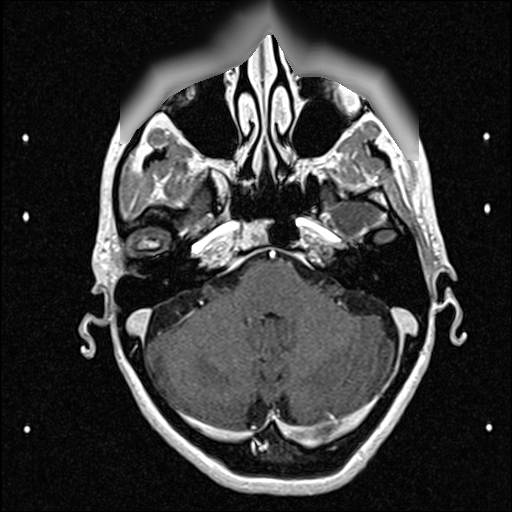
Axial MRI of the head at 1.5 T in a 54-year-old woman, acquired for Gamma Knife radiosurgery planning. The patient's right is on the left of the image.
Slice 39 of 160, T1-weighted with contrast (1 mm spacing, numbered from below).
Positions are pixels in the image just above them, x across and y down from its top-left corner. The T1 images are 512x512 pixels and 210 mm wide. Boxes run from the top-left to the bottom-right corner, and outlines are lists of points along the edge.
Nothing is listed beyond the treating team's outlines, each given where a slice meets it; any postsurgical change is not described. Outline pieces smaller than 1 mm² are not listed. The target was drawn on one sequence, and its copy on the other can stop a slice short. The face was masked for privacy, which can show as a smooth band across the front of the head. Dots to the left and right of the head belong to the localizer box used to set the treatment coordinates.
The left cochlea: box (x1=345 y1=255 x2=356 y2=263).
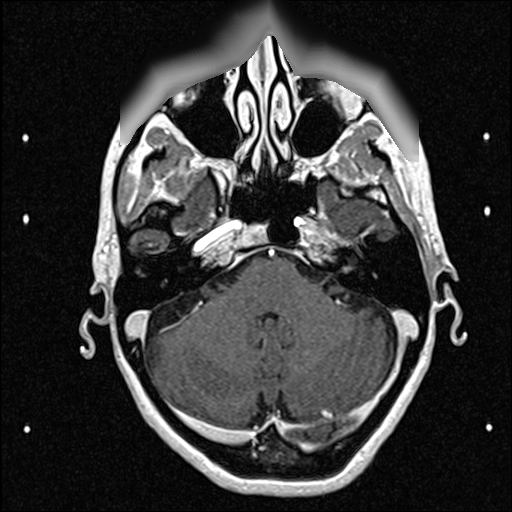
Next slice up, T1-weighted with contrast (40 of 160).
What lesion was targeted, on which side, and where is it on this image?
Acoustic neuroma (vestibular schwannoma) on the left, box (x1=344 y1=267 x2=349 y2=271). On this slice it is 1.9 mm along its longest axis and 1.7 mm across. It is bright after contrast. This is the lowest slice with a tumor outline.
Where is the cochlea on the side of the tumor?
The left cochlea: box (x1=345 y1=254 x2=359 y2=264).
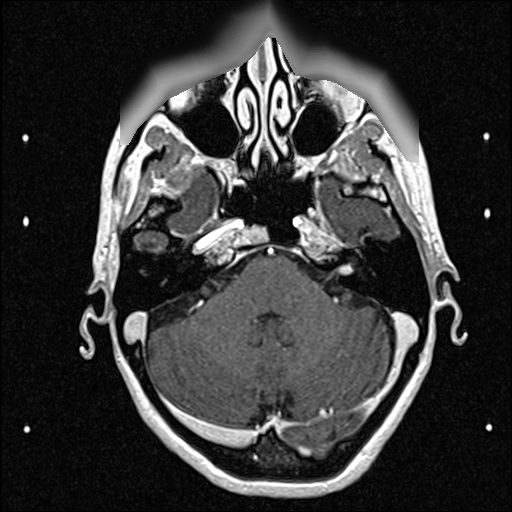
Next slice up, T1-weighted with contrast (41 of 160).
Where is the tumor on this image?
Schwannoma, box (x1=338 y1=264 x2=353 y2=275). On this slice it is 6 mm along its longest axis and 4.2 mm across. It enhances and is brighter than brain.
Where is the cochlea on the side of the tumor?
The left cochlea: box (x1=346 y1=255 x2=359 y2=265).
Largest axial size 6 x 4.2 mm, craniocaudal extent 6 mm, volume 0.07 cm³ (from the T1 outlines on all slices).
At their closest over all slices, the outlines of the tumor and the cochlea are 1.3 mm apart.